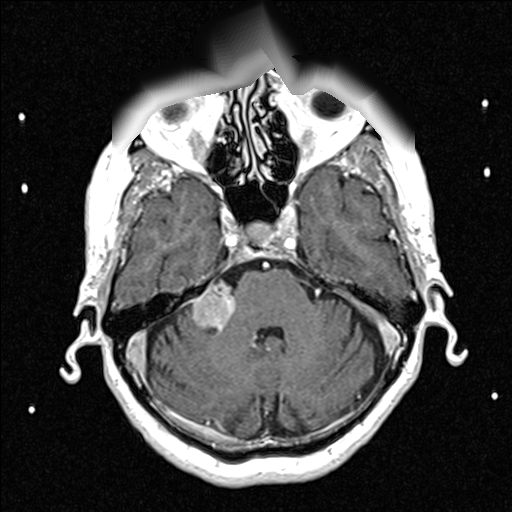
MRI through the posterior fossa, axial plane, 1.5 T. 77-year-old woman; planning study for stereotactic radiosurgery. Anterior is up and the patient's left is on the viewer's right.
Slice 40 of 120, contrast-enhanced T1-weighted (1.5 mm spacing, numbered from below).
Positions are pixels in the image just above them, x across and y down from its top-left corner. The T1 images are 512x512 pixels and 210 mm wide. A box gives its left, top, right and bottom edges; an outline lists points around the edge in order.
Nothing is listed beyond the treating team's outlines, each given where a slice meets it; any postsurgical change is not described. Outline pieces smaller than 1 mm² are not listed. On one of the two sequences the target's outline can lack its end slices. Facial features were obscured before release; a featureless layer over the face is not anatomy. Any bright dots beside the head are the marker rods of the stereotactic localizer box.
On the patient's right side there is an acoustic neuroma (vestibular schwannoma): outline (210,336), (204,334), (193,319), (194,305), (206,290), (220,284), (228,287), (230,295), (234,297), (235,302), (235,311), (221,332), (215,336). Longest in-plane diameter 22 mm, perpendicular width 17 mm. It enhances and is brighter than brain.
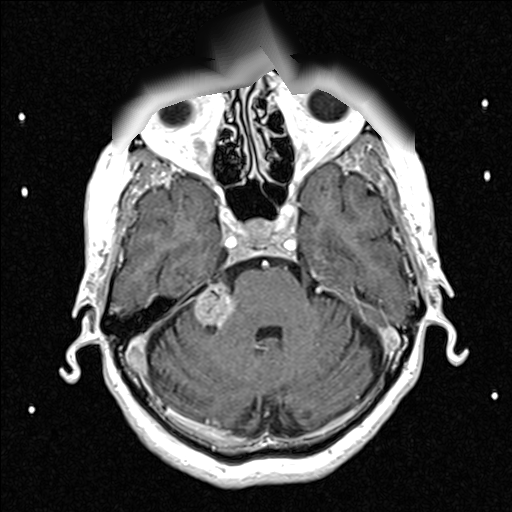
Next slice up, contrast-enhanced T1-weighted (41 of 120).
Tumor: outline (220,283), (226,287), (226,293), (231,298), (233,304), (232,314), (221,329), (214,335), (210,336), (205,332), (195,315), (196,305), (197,298), (209,287). Longest in-plane diameter 22 mm, perpendicular width 15 mm. It is bright after contrast.
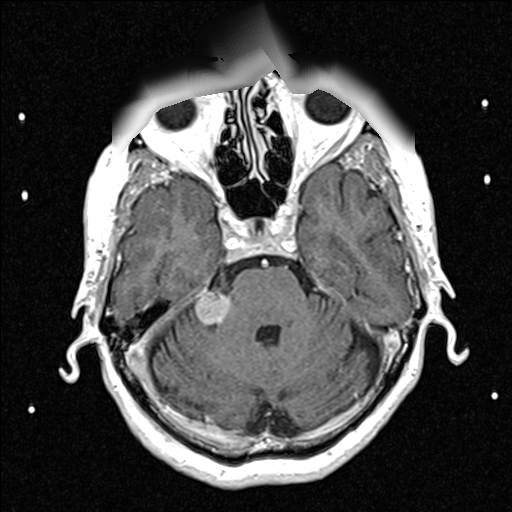
Next slice up, contrast-enhanced T1-weighted (42 of 120).
Tumor: outline (217,291), (222,291), (230,298), (231,302), (228,312), (218,329), (214,333), (208,331), (203,327), (196,309), (198,301), (204,294). Longest in-plane diameter 17 mm, perpendicular width 14 mm.
These levels pass through the upper part of the tumor, which is 18 mm tall in all.